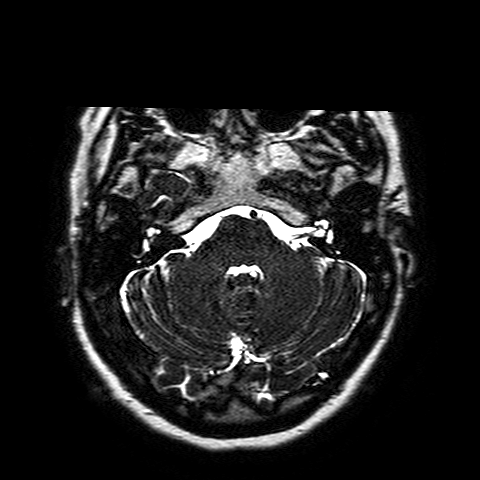
Routine MRI of the internal auditory meatuses and cerebellopontine angles, axial plane, 1.5 T, female patient. The patient's left is on the viewer's right.
High-resolution T2-weighted (DRIVE), slice 26 of 55 (counted upward, 0.6 mm apart).
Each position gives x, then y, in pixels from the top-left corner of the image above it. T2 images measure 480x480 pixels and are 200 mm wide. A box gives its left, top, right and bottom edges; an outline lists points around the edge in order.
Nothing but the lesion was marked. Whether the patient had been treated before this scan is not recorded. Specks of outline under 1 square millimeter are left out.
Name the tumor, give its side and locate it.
There is a right-sided acoustic neuroma (vestibular schwannoma), outline (154 240), (155 245), (165 247), (165 248), (183 248), (186 245), (186 241), (179 236), (158 236), (157 235). Longest in-plane diameter 13 mm, perpendicular width 5.8 mm. It is darker than the cerebrospinal fluid.
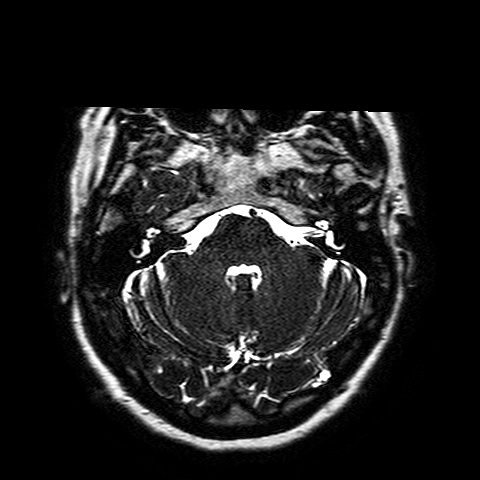
Slice 28 of 55.
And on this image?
Schwannoma, outline (155 239), (155 242), (157 243), (158 248), (163 251), (182 249), (186 246), (186 240), (184 240), (184 238), (182 238), (181 236), (158 235). Longest in-plane diameter 13 mm, perpendicular width 7.7 mm.
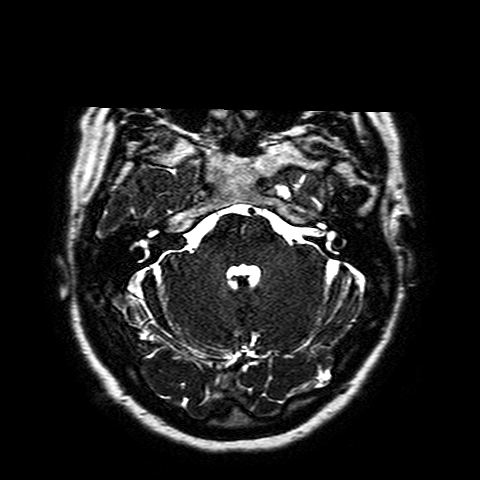
Slice 30 of 55.
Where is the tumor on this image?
Schwannoma, outline (153 237), (153 243), (156 244), (157 246), (163 248), (163 250), (182 250), (185 247), (185 244), (186 244), (185 237), (182 235), (155 235). Longest in-plane diameter 14 mm, perpendicular width 7.7 mm.
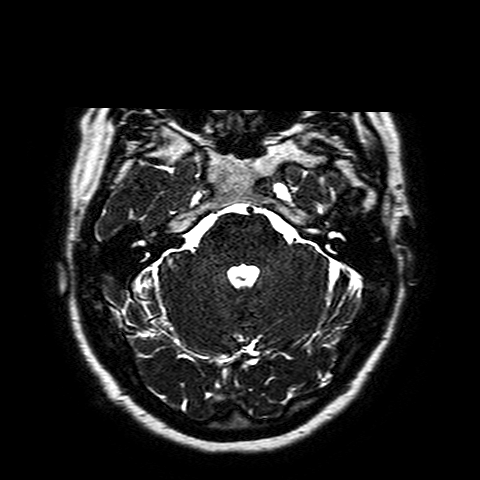
Slice 32 of 55.
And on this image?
Schwannoma, outline (153 235), (153 245), (155 245), (155 246), (168 246), (168 247), (173 247), (173 248), (180 248), (184 244), (184 240), (178 235), (174 235), (174 234). Longest in-plane diameter 13 mm, perpendicular width 7 mm.
These levels pass through most of the tumor, which is 5.4 mm tall in all.